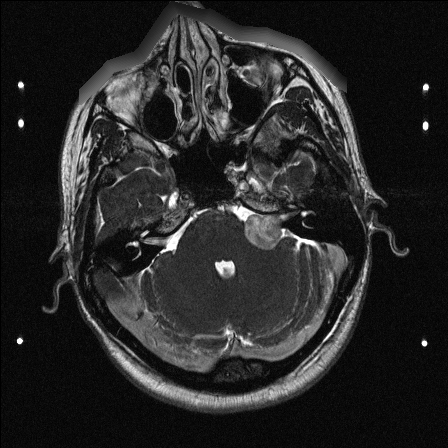
MRI through the posterior fossa, axial plane, 1.5 T. 42-year-old female patient; planning study for stereotactic radiosurgery. Anterior is up and the patient's left is on the viewer's right.
Slice 29 of 80, high-resolution T2-weighted (CISS) (1.5 mm spacing, numbered from below).
FINDINGS:
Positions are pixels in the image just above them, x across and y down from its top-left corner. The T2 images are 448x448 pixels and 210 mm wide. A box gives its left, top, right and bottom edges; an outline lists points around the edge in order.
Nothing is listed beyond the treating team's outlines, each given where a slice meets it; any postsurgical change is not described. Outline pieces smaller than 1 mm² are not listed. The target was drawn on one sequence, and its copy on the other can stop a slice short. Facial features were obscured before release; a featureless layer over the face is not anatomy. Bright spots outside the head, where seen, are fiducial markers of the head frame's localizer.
Left vestibular schwannoma (acoustic neuroma): outline [245, 237], [258, 248], [270, 251], [280, 239], [281, 229], [279, 226], [284, 221], [283, 215], [252, 215], [245, 223], [244, 234]. It measures 20 x 19 mm on this slice (longest diameter and the width at right angles to it). It is darker than the cerebrospinal fluid.
Impression:
This level passes through the upper part of the tumor, which is 15 mm tall in all.